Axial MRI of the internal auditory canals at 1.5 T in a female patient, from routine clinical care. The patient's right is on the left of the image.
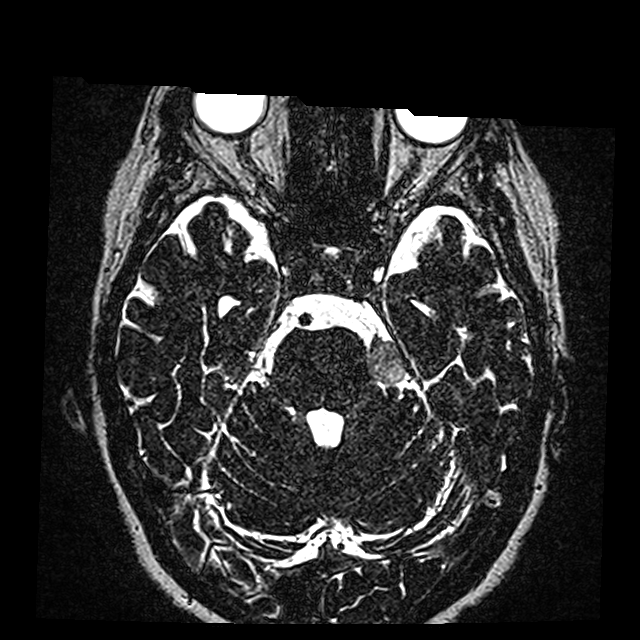
Slice 43 of 72, T2-weighted 3D SPACE (0.6 mm spacing, numbered from below).
FINDINGS:
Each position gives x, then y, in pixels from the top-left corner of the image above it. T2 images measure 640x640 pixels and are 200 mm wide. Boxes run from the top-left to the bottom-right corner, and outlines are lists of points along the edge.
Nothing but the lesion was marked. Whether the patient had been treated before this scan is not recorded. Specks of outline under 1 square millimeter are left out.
Vestibular schwannoma on the left, outline (378 340), (376 346), (370 350), (368 357), (368 372), (373 378), (386 383), (395 383), (405 376), (405 361), (399 347), (395 343). It measures 14 x 12 mm on this slice (longest diameter and the width at right angles to it). Compared with the bright fluid it appears gray.
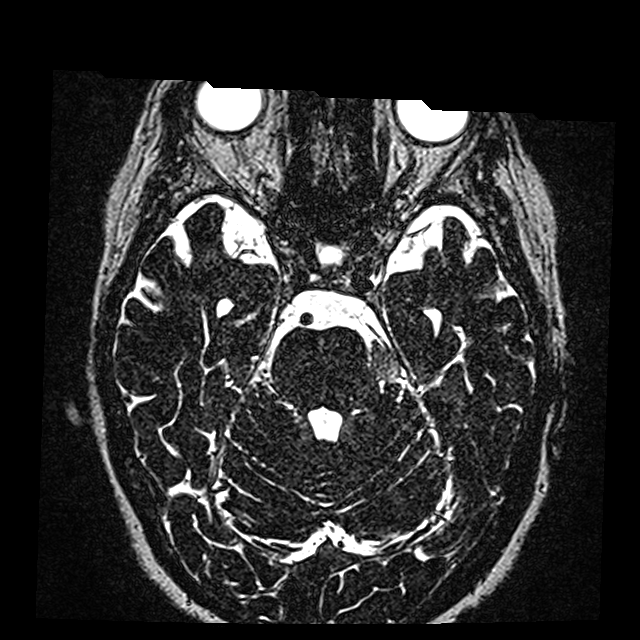
Slice 45 of 72, 1.2 mm higher.
Schwannoma, outline (371 349), (370 367), (373 376), (376 379), (395 378), (399 369), (399 359), (396 353), (388 351), (382 345), (377 348). It measures 12 x 10 mm on this slice (longest diameter and the width at right angles to it). Its signal is lower than that of CSF on this sequence. This slice clips the upper edge of the tumor.
IMPRESSION:
These levels pass through the upper part of the tumor, which is 17 mm tall in all.